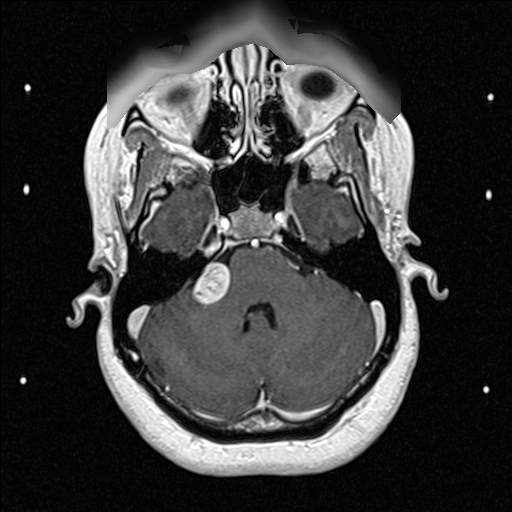
MRI through the posterior fossa, axial plane, 1.5 T. 38-year-old female patient; planning study for stereotactic radiosurgery. Anterior is up and the patient's left is on the viewer's right.
Contrast-enhanced T1-weighted 3D gradient-echo image, slice 42/120 from the bottom; slice spacing 1.5 mm.
Findings:
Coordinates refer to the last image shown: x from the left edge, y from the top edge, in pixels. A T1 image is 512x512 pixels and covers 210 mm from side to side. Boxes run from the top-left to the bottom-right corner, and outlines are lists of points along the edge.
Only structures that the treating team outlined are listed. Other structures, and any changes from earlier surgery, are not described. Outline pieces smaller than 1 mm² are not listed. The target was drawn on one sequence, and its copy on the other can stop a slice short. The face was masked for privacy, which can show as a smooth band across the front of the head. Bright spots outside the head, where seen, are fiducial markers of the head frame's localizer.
On the patient's right side there is an acoustic neuroma (vestibular schwannoma): outline (225 265), (228 268), (230 276), (229 284), (225 295), (212 304), (205 304), (199 302), (194 297), (193 291), (207 265), (212 263). It measures 18 x 13 mm on this slice (longest diameter and the width at right angles to it). It enhances and is brighter than brain.
IMPRESSION:
This level passes through the upper part of the tumor, which is 16 mm tall in all.